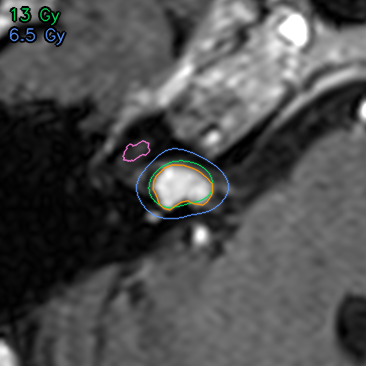
Close-up axial MR images (50 mm field) with the lines of a single-session Gamma Knife plan; 47-year-old woman, patient's left on the viewer's right.
Lower level, contrast-enhanced T1-weighted.
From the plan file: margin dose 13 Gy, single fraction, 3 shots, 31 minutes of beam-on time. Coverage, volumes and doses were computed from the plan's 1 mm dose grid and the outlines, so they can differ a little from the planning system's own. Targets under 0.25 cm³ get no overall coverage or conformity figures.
Orange: the target, a right vestibular schwannoma (acoustic neuroma). Green: the 13 Gy prescription isodose line. Blue: the 6.5 Gy line, half the prescription. The pink line outlines the right cochlea. On this slice about 96% of the target is inside the prescription isodose. On this slice the 6.5 Gy line does not reach the cochlea.
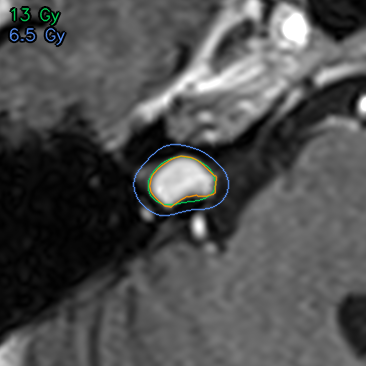
Contrast-enhanced T1-weighted, largest cross-section of the target.
The prescription line encloses essentially the whole target on this slice.
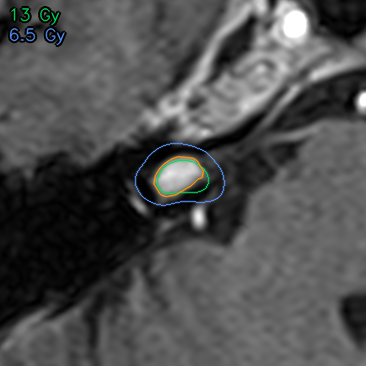
Contrast-enhanced T1-weighted, upper part of the target.
The prescription line covers about 84% of the target on this slice.
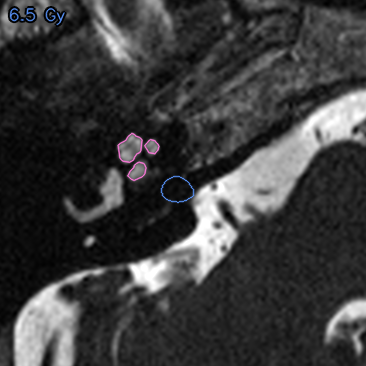
Thin-slice T2-weighted CISS, level of the cochlea.
On this slice the 6.5 Gy line does not reach the cochlea.
The target volume is 0.18 cm³. The highest dose in the grid is about 32 Gy.
Over all its slices, the cochlea receives a mean dose of about 2 Gy and a maximum of about 3.9 Gy.